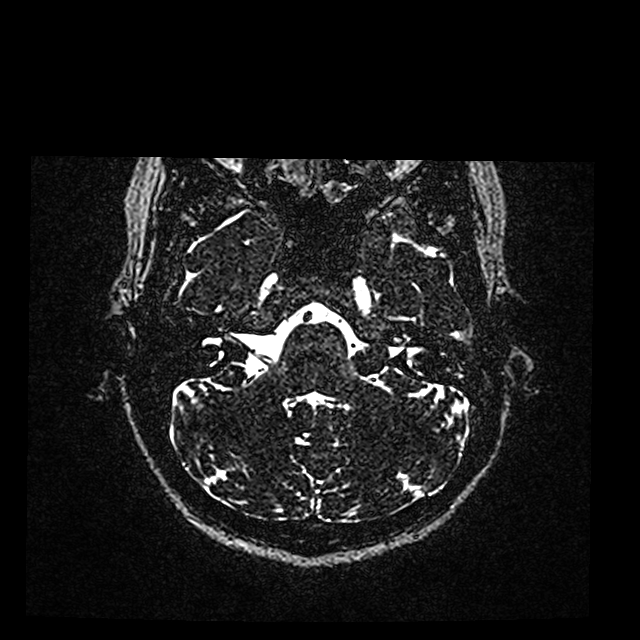
Axial 1.5 T MRI through the temporal bones and posterior fossa of a woman; standard radiological display.
Slice 40 of 72, T2-weighted 3D SPACE (0.6 mm spacing, numbered from below).
FINDINGS:
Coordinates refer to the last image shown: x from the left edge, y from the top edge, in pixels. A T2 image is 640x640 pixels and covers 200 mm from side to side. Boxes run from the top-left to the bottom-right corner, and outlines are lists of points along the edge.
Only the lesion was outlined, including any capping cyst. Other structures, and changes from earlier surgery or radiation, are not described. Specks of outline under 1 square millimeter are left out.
Vestibular schwannoma (acoustic neuroma) on the left, box left=351, top=343, right=389, bottom=376. On this slice it is 12 mm along its longest axis and 9.6 mm across. Its signal is lower than that of CSF on this sequence.
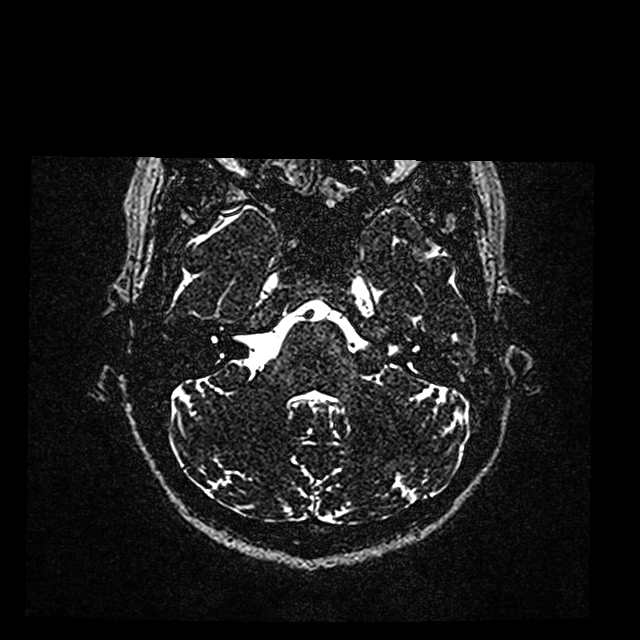
1.2 mm higher: slice 42/72.
The tumor on this image: box left=351, top=345, right=388, bottom=376. On this slice it is 13 mm along its longest axis and 10 mm across.
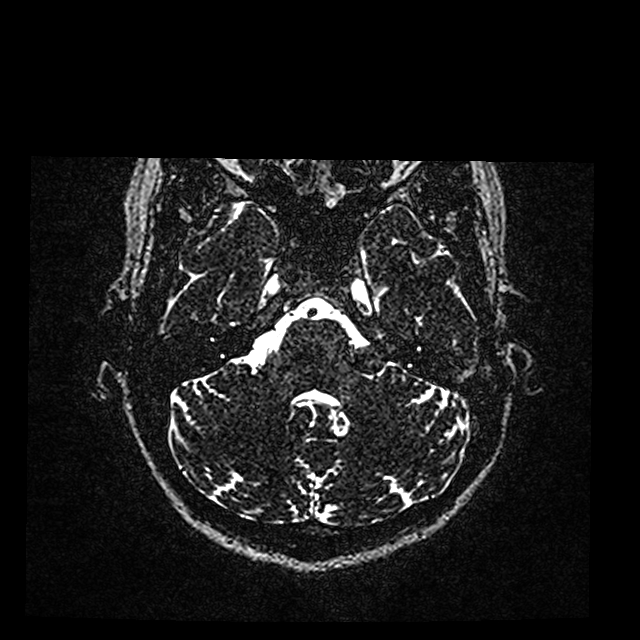
1.2 mm higher: slice 44/72.
The tumor on this image: box left=351, top=345, right=385, bottom=374. On this slice it is 11 mm along its longest axis and 9.2 mm across.
Impression:
Largest axial size 13 x 10 mm, craniocaudal extent 9 mm, volume 0.51 cm³ (from the T2 outlines on all slices).